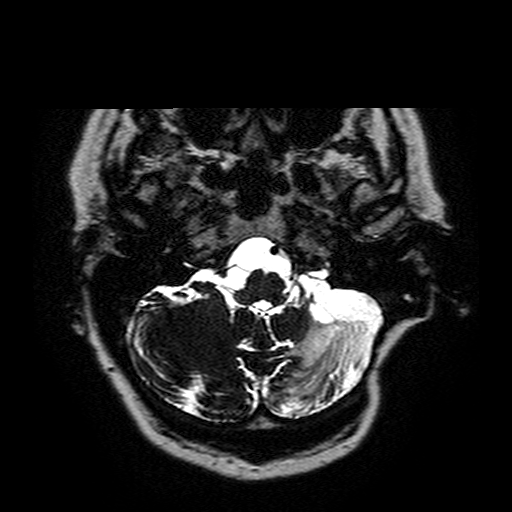
Routine MRI of the internal auditory meatuses and cerebellopontine angles, axial plane, 1.5 T, female patient. The patient's left is on the viewer's right.
High-resolution T2-weighted (DRIVE), slice 25 of 72 (counted upward, 0.6 mm apart).
Findings:
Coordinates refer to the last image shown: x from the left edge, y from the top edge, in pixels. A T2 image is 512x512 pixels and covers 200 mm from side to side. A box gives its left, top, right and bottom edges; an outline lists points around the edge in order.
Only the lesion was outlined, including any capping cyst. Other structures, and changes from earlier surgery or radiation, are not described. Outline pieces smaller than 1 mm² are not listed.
There is a left-sided vestibular schwannoma, box (x1=296 y1=270 x2=308 y2=275). Longest in-plane diameter 4.7 mm, perpendicular width 2.1 mm. The tumor's outline begins on this slice and continues upward.
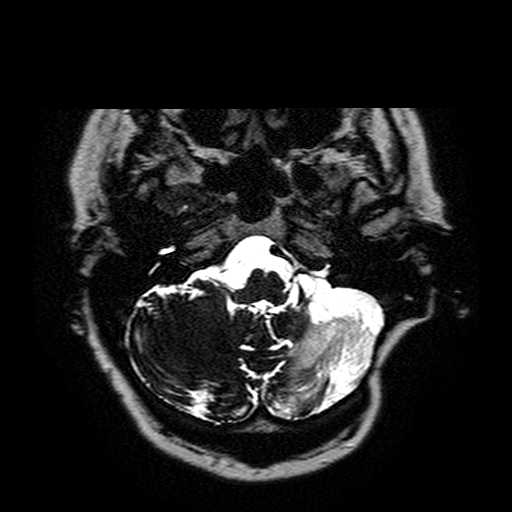
1.2 mm higher: slice 27/72.
The tumor on this image: box (x1=295 y1=268 x2=309 y2=275). Longest in-plane diameter 5.6 mm, perpendicular width 2.8 mm.
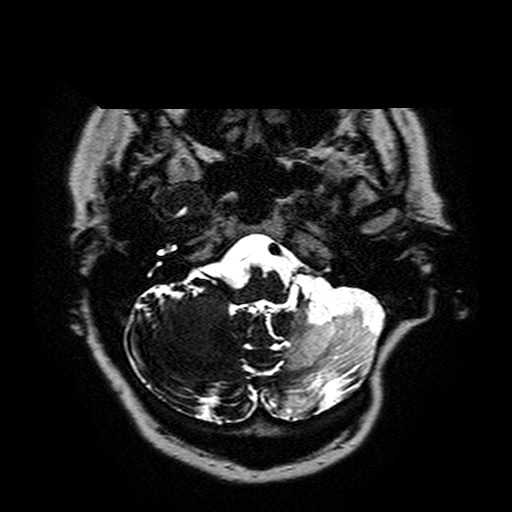
1.2 mm higher: slice 29/72.
The tumor on this image: box (x1=297 y1=268 x2=316 y2=275). Longest in-plane diameter 7.6 mm, perpendicular width 3.2 mm.
IMPRESSION:
These levels pass through the lower part of the tumor, which is 19 mm tall in all.